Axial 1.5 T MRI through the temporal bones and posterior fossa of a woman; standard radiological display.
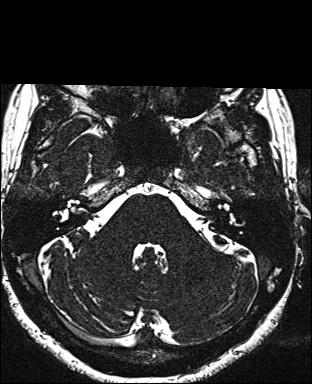
CISS image, slice 30/64 from the bottom; slice spacing 0.7 mm.
Findings:
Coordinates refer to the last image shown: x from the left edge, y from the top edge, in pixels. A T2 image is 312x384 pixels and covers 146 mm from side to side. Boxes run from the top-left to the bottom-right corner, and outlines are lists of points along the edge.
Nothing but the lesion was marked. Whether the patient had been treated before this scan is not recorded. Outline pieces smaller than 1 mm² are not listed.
Left vestibular schwannoma (acoustic neuroma): outline (228, 212), (226, 212), (225, 210), (218, 210), (215, 214), (210, 214), (210, 215), (206, 216), (206, 218), (209, 222), (220, 221), (228, 215). It measures 11 x 5.2 mm on this slice (longest diameter and the width at right angles to it). It is darker than the cerebrospinal fluid.
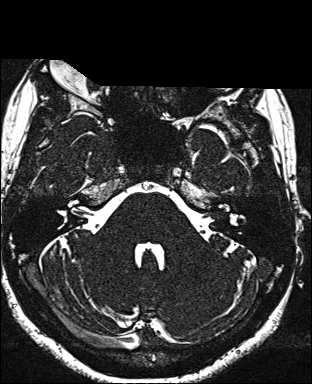
1.4 mm higher: slice 32/64.
Schwannoma, outline (210, 213), (210, 216), (217, 222), (221, 221), (221, 220), (225, 220), (230, 216), (230, 214), (225, 213), (223, 210), (218, 210), (216, 212). It measures 9.4 x 5.9 mm on this slice (longest diameter and the width at right angles to it).
Impression:
Left vestibular schwannoma (acoustic neuroma), 11 x 5.2 mm at its widest on T2, 7 mm craniocaudally; volume 0.18 cm³.